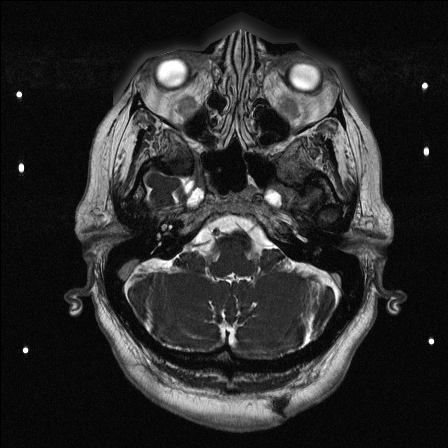
70-year-old female patient. Axial 1.5 T MRI through the skull base and posterior fossa, done to plan Gamma Knife treatment; right side of the patient on the left.
Slice 24 of 80, heavily T2-weighted 3D CISS (1.5 mm spacing, numbered from below).
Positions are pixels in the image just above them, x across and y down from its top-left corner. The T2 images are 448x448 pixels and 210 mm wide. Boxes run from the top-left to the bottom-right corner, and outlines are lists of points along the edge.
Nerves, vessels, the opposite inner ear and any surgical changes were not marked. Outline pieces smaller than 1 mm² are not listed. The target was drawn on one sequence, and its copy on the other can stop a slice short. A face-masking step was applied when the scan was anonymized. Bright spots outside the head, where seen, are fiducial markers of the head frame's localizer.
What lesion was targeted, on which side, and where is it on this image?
There is a right-sided vestibular schwannoma, box {"x1": 183, "y1": 239, "x2": 195, "y2": 250}. Longest in-plane diameter 5.5 mm, perpendicular width 4.9 mm.
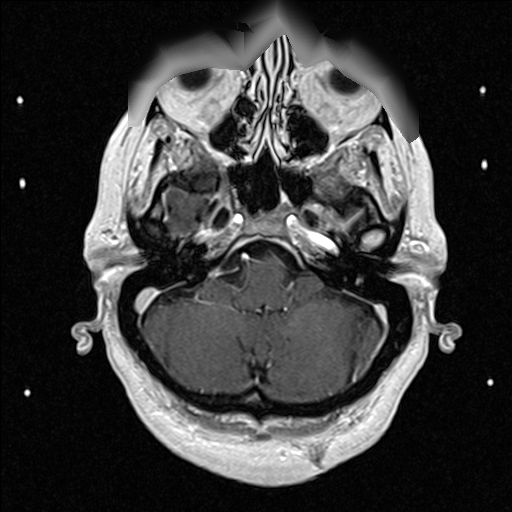
Nearly the same level, contrast-enhanced T1-weighted, slice 39/120.
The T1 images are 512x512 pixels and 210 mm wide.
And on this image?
The tumor on this image: box {"x1": 208, "y1": 267, "x2": 219, "y2": 278}. Longest in-plane diameter 5.6 mm, perpendicular width 2.8 mm. It enhances and is brighter than brain. The tumor's outline begins on this slice and continues upward.
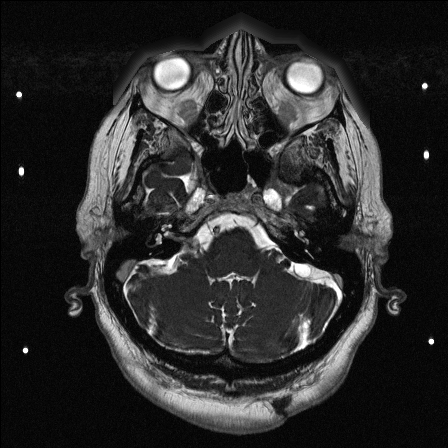
Slice 25 of 80, heavily T2-weighted 3D CISS.
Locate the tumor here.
The tumor on this image: outline (199 247), (197 250), (191 253), (184 252), (183 251), (181 242), (169 237), (168 234), (173 233), (175 235), (178 236), (196 238), (199 242). Longest in-plane diameter 16 mm, perpendicular width 8.4 mm. Its signal is lower than that of CSF on this sequence.
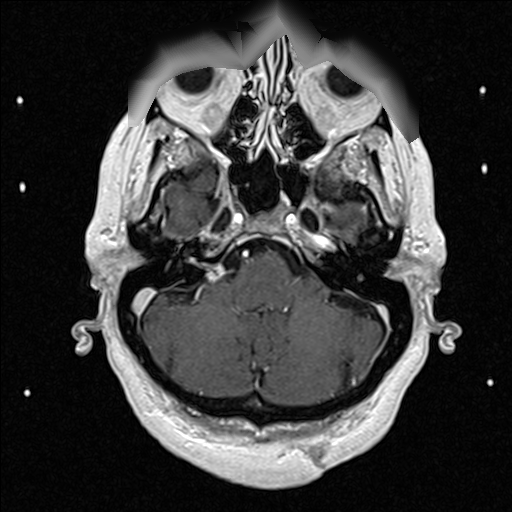
Nearly the same level, contrast-enhanced T1-weighted, slice 40/120.
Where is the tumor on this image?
The tumor on this image: outline (190 259), (191 258), (195 258), (198 262), (210 264), (218 263), (221 264), (225 269), (225 274), (222 277), (216 281), (208 280), (206 278), (206 270), (191 264), (189 262). Longest in-plane diameter 16 mm, perpendicular width 8.1 mm. It enhances unevenly, with darker areas inside.
These levels pass through the lower part of the tumor, which is 9 mm tall in all.